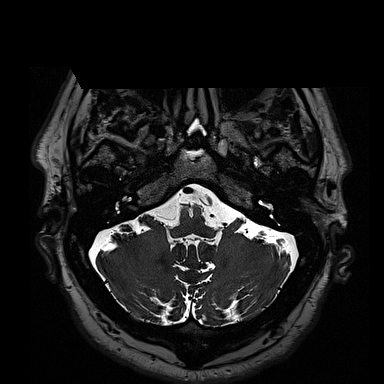
Axial MRI of the internal auditory canals at 3 T in a male patient, from routine clinical care. The patient's right is on the left of the image.
High-resolution T2-weighted (SPACE) image, slice 19/60 from the bottom; slice spacing 0.5 mm.
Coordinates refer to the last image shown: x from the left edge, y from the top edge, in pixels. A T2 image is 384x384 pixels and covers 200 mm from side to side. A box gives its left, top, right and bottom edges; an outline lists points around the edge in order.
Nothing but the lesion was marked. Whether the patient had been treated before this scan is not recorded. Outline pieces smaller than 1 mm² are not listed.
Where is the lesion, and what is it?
On the patient's right side there is a vestibular schwannoma: box x1=129, y1=205, x2=137, y2=211. Longest in-plane diameter 5.1 mm, perpendicular width 3.1 mm.
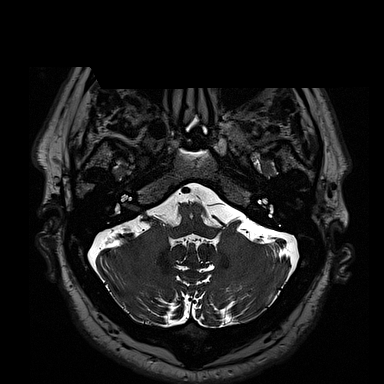
Slice 21 of 60.
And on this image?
The tumor on this image: box x1=123, y1=203, x2=140, y2=211. Longest in-plane diameter 9.5 mm, perpendicular width 3.5 mm.
These levels pass through the lower part of the tumor, which is 8.5 mm tall in all.